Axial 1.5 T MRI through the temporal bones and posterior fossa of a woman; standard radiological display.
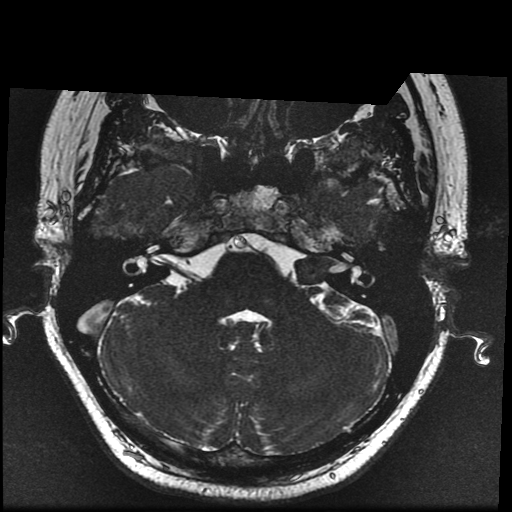
High-resolution T2-weighted (FIESTA) image, slice 23/56 from the bottom; slice spacing 0.5 mm.
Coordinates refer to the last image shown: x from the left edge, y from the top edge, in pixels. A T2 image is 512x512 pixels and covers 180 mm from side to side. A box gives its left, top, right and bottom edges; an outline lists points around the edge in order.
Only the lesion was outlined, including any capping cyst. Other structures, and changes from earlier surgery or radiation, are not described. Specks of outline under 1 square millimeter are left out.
There is a left-sided vestibular schwannoma (acoustic neuroma), outline (336 262), (326 257), (309 257), (302 260), (295 260), (295 277), (297 278), (297 281), (301 286), (321 284), (327 277), (328 271), (336 264). Longest in-plane diameter 15 mm, perpendicular width 11 mm. It is darker than the cerebrospinal fluid.
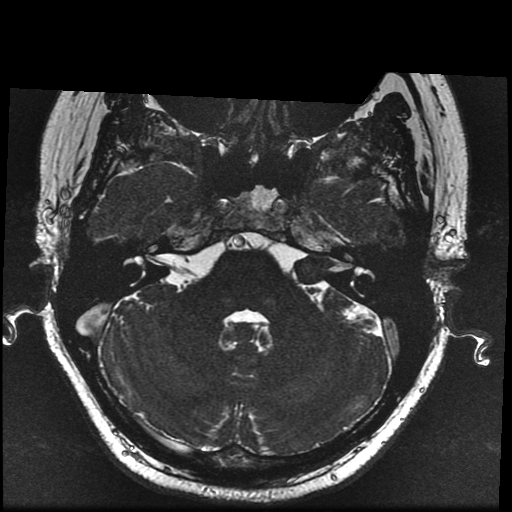
Slice 25 of 56.
Tumor: outline (334 261), (324 257), (307 255), (301 257), (294 263), (294 273), (296 275), (296 278), (299 280), (299 283), (305 286), (312 286), (316 283), (320 283), (326 277), (326 274), (332 268), (336 267), (336 263). Longest in-plane diameter 15 mm, perpendicular width 11 mm. It is darker than the cerebrospinal fluid.
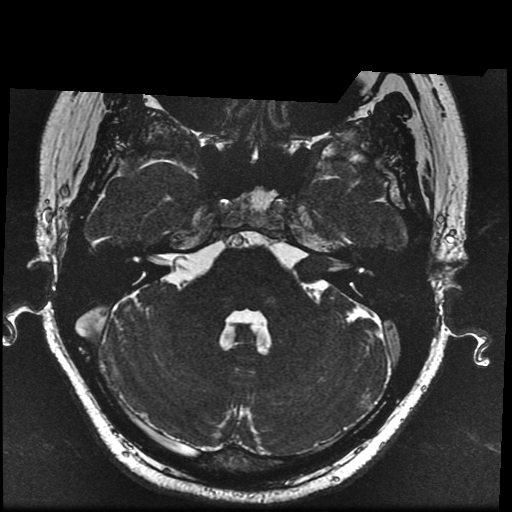
Slice 27 of 56.
Tumor: outline (294 269), (296 270), (297 275), (302 283), (304 283), (305 285), (312 285), (316 283), (331 267), (334 267), (335 263), (330 259), (326 259), (324 257), (305 256), (294 265). Longest in-plane diameter 14 mm, perpendicular width 10 mm.
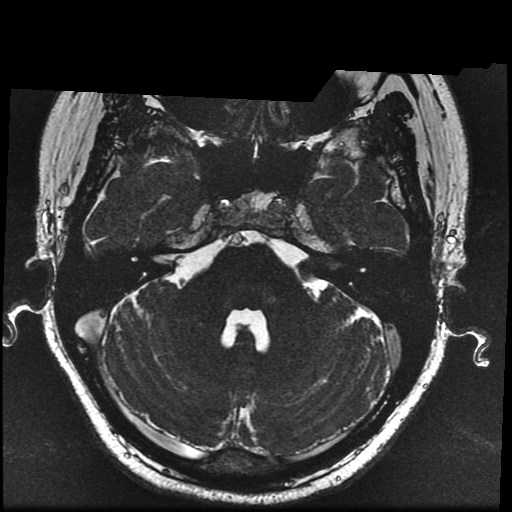
Slice 29 of 56.
Tumor: outline (333 260), (330 257), (314 256), (314 257), (309 257), (299 262), (299 264), (297 265), (297 273), (299 275), (299 278), (304 281), (311 281), (312 279), (322 275), (323 273), (331 271), (334 267). Longest in-plane diameter 14 mm, perpendicular width 8 mm. Its signal is lower than that of CSF on this sequence.
Largest axial size 15 x 11 mm, craniocaudal extent 7.5 mm, volume 0.59 cm³ (from the T2 outlines on all slices).